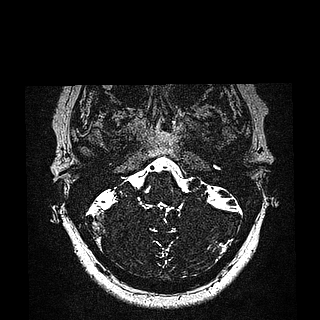
Axial MRI of the internal auditory canals at 1.5 T in a female patient, from routine clinical care. The patient's right is on the left of the image.
Slice 22 of 64, T2-weighted 3D SPACE (0.7 mm spacing, numbered from below).
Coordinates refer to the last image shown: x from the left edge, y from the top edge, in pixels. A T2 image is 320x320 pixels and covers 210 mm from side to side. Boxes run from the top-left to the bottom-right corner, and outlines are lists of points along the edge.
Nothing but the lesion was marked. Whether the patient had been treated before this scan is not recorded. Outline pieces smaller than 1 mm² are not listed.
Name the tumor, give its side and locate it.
Acoustic neuroma (vestibular schwannoma) on the left, box {"left": 189, "top": 179, "right": 200, "bottom": 190}. On this slice it is 8.8 mm along its longest axis and 6.3 mm across. Its signal is lower than that of CSF on this sequence.
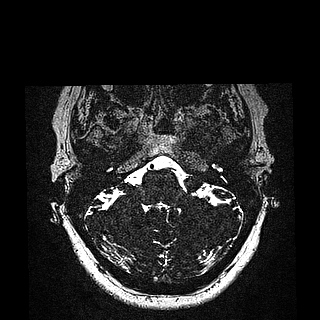
Slice 24 of 64.
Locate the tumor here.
Tumor: box {"left": 185, "top": 175, "right": 204, "bottom": 193}. On this slice it is 16 mm along its longest axis and 11 mm across. Compared with the bright fluid it appears gray.
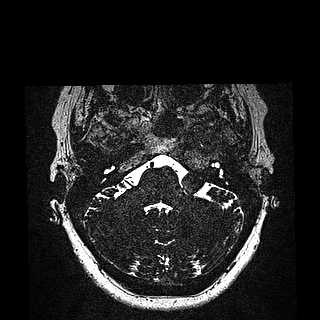
Slice 26 of 64.
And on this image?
Tumor: box {"left": 182, "top": 168, "right": 218, "bottom": 194}. On this slice it is 26 mm along its longest axis and 14 mm across.
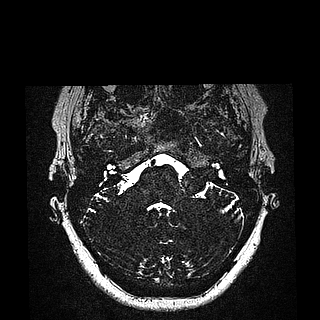
Slice 28 of 64.
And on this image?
Tumor: box {"left": 181, "top": 167, "right": 217, "bottom": 196}. On this slice it is 26 mm along its longest axis and 17 mm across. It is darker than the cerebrospinal fluid.
These levels pass through the lower part of a left acoustic neuroma (vestibular schwannoma) that spans 18 mm from bottom to top.